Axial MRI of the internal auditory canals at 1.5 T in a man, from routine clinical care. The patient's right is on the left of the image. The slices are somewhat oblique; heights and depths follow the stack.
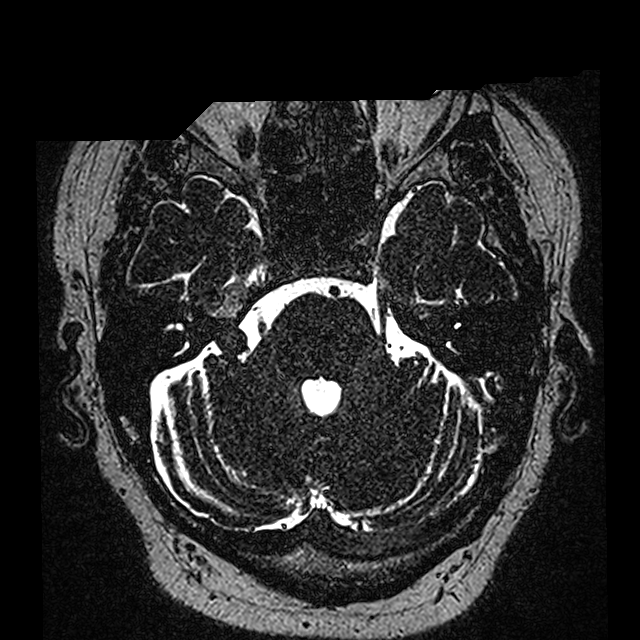
Slice 44 of 72, heavily T2-weighted (0.6 mm spacing, numbered from below).
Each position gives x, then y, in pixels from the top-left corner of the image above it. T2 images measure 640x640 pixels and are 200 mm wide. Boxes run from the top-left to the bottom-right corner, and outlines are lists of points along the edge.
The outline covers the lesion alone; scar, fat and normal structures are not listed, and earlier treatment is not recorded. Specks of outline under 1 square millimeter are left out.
There is a right-sided acoustic neuroma (vestibular schwannoma), outline (198, 320), (197, 329), (206, 334), (209, 339), (216, 344), (225, 361), (233, 362), (237, 356), (246, 349), (246, 334), (242, 333), (236, 324), (218, 319). On this slice it is 18 mm along its longest axis and 12 mm across. Its signal is lower than that of CSF on this sequence.
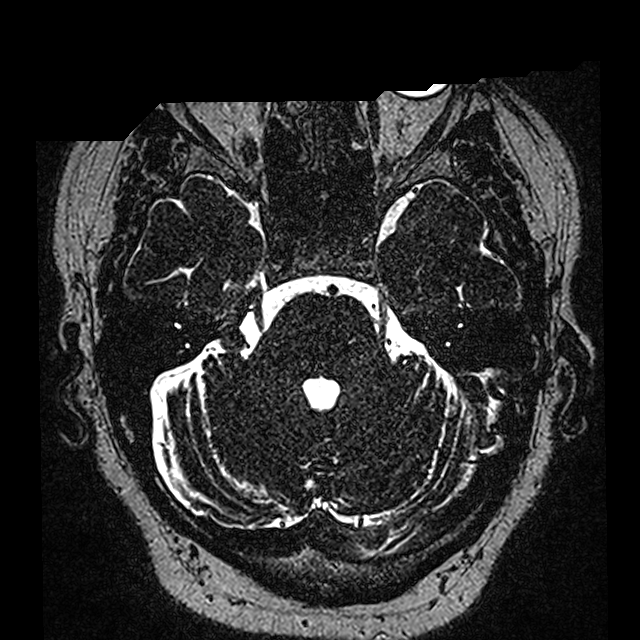
1.2 mm higher: slice 46/72.
Schwannoma, outline (233, 327), (232, 329), (224, 333), (223, 343), (225, 346), (229, 348), (229, 350), (240, 350), (246, 342), (246, 339), (240, 331). On this slice it is 7.5 mm along its longest axis and 7.2 mm across. Its signal is lower than that of CSF on this sequence.
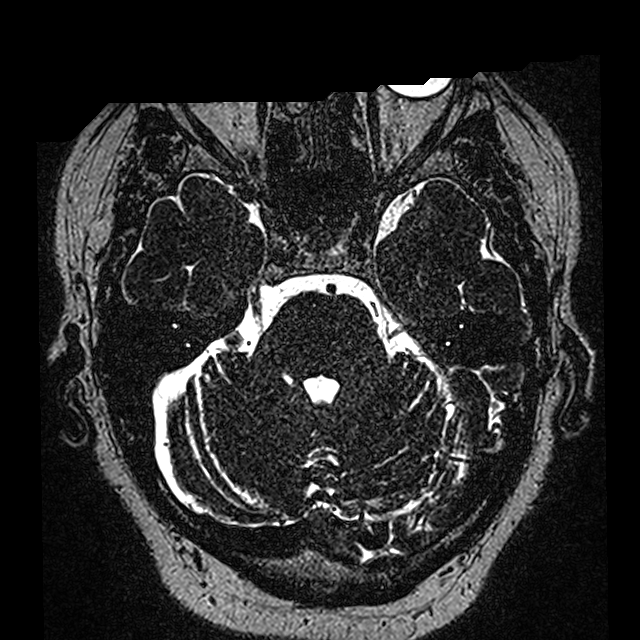
1.2 mm higher: slice 48/72.
Schwannoma, box [227, 335, 240, 347]. On this slice it is 5 mm along its longest axis and 4.3 mm across.
These levels pass through the upper part of the tumor, which is 9.6 mm tall in all.